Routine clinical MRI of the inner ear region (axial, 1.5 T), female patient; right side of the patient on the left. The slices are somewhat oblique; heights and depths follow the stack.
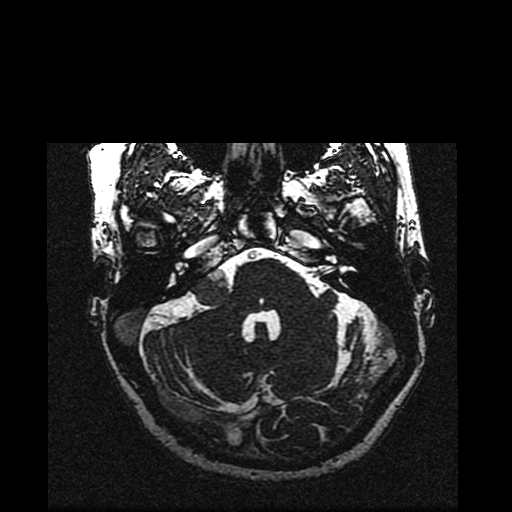
Heavily T2-weighted 3D FIESTA, slice 57 of 116 (counted upward, 0.4 mm apart).
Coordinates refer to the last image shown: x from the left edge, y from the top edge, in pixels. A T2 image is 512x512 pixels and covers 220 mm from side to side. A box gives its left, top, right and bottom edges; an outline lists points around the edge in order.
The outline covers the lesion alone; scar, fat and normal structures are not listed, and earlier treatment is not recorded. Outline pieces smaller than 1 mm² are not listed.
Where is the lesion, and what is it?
There is a right-sided vestibular schwannoma, outline [222,268], [214,268], [206,277], [201,278], [191,286], [191,291], [194,294], [197,294], [197,301], [200,304], [219,305], [229,298], [226,272]. Longest in-plane diameter 18 mm, perpendicular width 17 mm. Its signal is lower than that of CSF on this sequence.
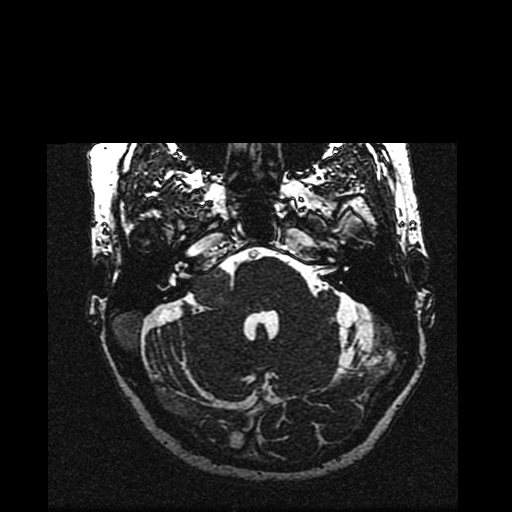
Slice 60 of 116, 1.2 mm higher.
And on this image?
Schwannoma, outline [221,266], [215,267], [212,272], [207,275], [194,276], [191,279], [190,289], [194,292], [195,298], [204,305], [209,305], [211,307], [223,307], [231,298], [230,273]. Longest in-plane diameter 19 mm, perpendicular width 18 mm.
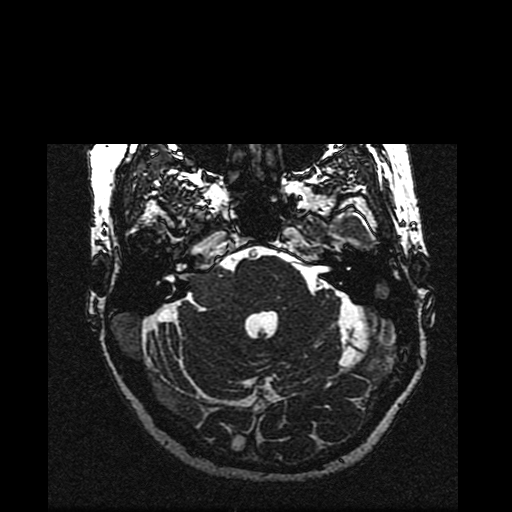
Slice 63 of 116, 1.2 mm higher.
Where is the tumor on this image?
Schwannoma, outline [230,271], [217,266], [208,274], [193,274], [188,276], [187,279], [191,281], [191,288], [196,301], [203,306], [214,306], [227,298], [235,288], [235,277]. Longest in-plane diameter 21 mm, perpendicular width 18 mm.
These levels pass through the lower part of a right vestibular schwannoma that spans 22 mm from bottom to top.